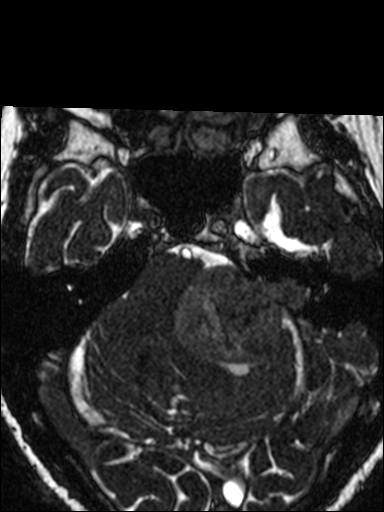
Axial MRI of the internal auditory canals at 1.5 T in a male patient, from routine clinical care. The patient's right is on the left of the image.
Slice 58 of 88, thin-slice T2-weighted CISS (0.7 mm spacing, numbered from below).
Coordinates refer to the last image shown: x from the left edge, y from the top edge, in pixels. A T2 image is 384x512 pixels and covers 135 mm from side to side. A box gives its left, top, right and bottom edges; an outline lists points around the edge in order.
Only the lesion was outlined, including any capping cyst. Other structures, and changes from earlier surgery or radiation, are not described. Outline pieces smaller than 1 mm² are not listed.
There is a left-sided acoustic neuroma (vestibular schwannoma), box {"x1": 173, "y1": 266, "x2": 310, "y2": 374}. Longest in-plane diameter 50 mm, perpendicular width 40 mm. Its signal is lower than that of CSF on this sequence.
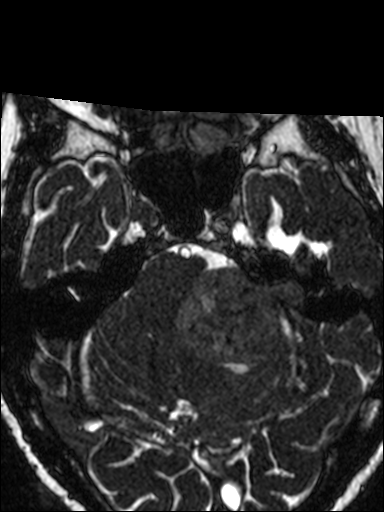
1.4 mm higher: slice 60/88.
Schwannoma, box {"x1": 176, "y1": 267, "x2": 304, "y2": 374}. Longest in-plane diameter 48 mm, perpendicular width 39 mm. Its signal is lower than that of CSF on this sequence.
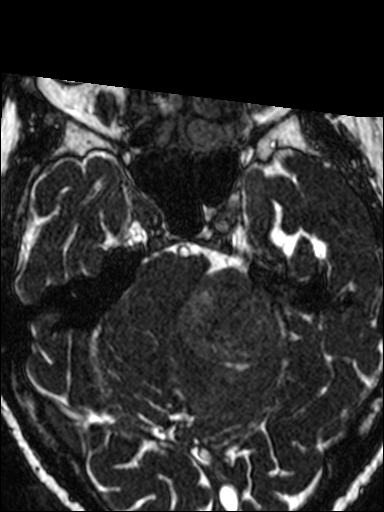
1.4 mm higher: slice 62/88.
Schwannoma, box {"x1": 177, "y1": 267, "x2": 280, "y2": 367}. Longest in-plane diameter 37 mm, perpendicular width 34 mm.
These levels pass through the middle part of a left acoustic neuroma (vestibular schwannoma) that spans 43 mm from bottom to top.